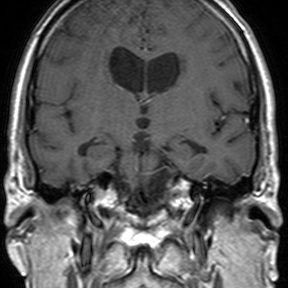
Coronal 1.5 T MRI through the temporal bones and posterior fossa of a male patient; standard radiological display.
Contrast-enhanced T1-weighted, slice 4 of 16 (counted from the front, 3.3 mm apart).
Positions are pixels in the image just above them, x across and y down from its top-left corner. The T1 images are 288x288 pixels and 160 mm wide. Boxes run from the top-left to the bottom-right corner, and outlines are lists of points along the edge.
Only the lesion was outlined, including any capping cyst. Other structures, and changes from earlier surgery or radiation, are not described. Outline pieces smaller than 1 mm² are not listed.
Left vestibular schwannoma: box left=166, top=186, right=179, bottom=189. It measures 7.2 x 1.9 mm on this slice (longest diameter and the width at right angles to it). This slice clips the front edge of the tumor.
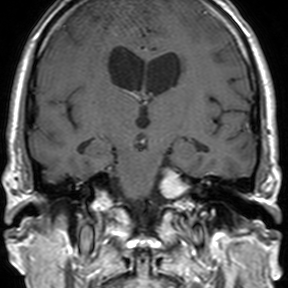
3.3 mm further back: slice 5/16.
Schwannoma, box left=158, top=168, right=189, bottom=199. It measures 20 x 17 mm on this slice (longest diameter and the width at right angles to it). The lesion enhances.
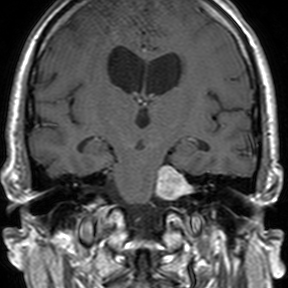
3.3 mm further back: slice 6/16.
Schwannoma, box left=154, top=165, right=194, bottom=200. It measures 25 x 20 mm on this slice (longest diameter and the width at right angles to it). It enhances and is brighter than brain.
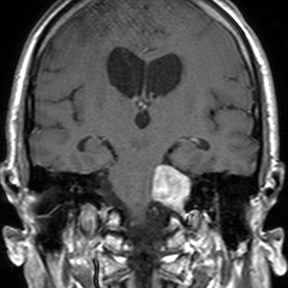
3.3 mm further back: slice 7/16.
Schwannoma, box left=152, top=165, right=194, bottom=211. It measures 29 x 24 mm on this slice (longest diameter and the width at right angles to it). It is bright after contrast.
These levels pass through the front part of the tumor, which measures 36 mm from front to back in all.